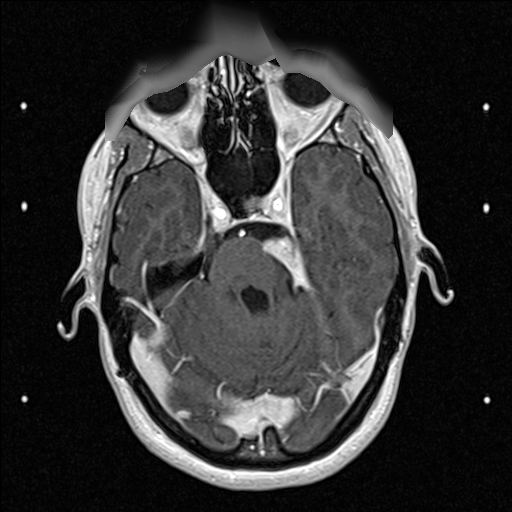
MRI through the posterior fossa, axial plane, 1.5 T. 27-year-old female patient; planning study for stereotactic radiosurgery. Anterior is up and the patient's left is on the viewer's right.
Contrast-enhanced T1-weighted image, slice 49/120 from the bottom; slice spacing 1.5 mm.
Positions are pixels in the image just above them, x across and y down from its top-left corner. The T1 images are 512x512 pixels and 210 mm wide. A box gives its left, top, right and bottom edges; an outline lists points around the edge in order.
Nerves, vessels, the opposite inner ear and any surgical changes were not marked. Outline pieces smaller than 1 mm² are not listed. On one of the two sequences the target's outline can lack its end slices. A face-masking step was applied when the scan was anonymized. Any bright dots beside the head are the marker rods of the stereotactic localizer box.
Vestibular schwannoma (acoustic neuroma) on the left, outline (304, 284), (301, 285), (296, 282), (289, 268), (265, 250), (262, 246), (262, 243), (270, 238), (290, 237), (301, 265), (305, 279). Longest in-plane diameter 24 mm, perpendicular width 11 mm. It enhances and is brighter than brain.
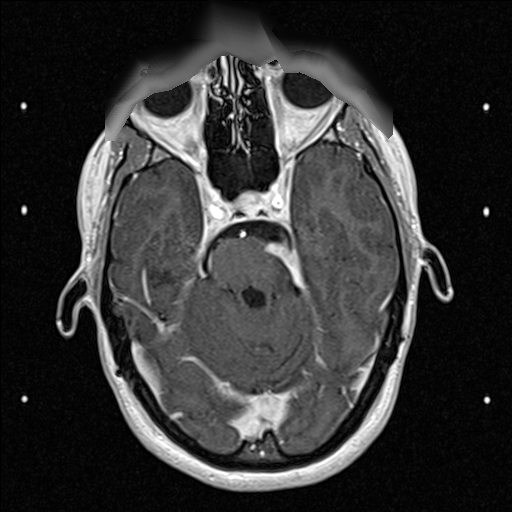
Contrast-enhanced T1-weighted, one slice higher (50/120).
Tumor: outline (302, 284), (295, 285), (290, 270), (280, 257), (272, 255), (266, 250), (266, 248), (268, 244), (272, 242), (281, 243), (286, 246), (292, 251), (296, 258), (304, 278), (304, 282). Longest in-plane diameter 22 mm, perpendicular width 7.8 mm. It enhances strongly and fairly evenly.
These levels pass through the upper part of a left vestibular schwannoma (acoustic neuroma) that spans 22 mm from bottom to top.